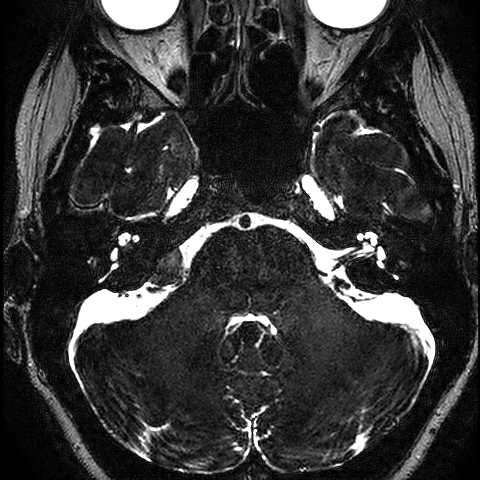
Axial MRI of the internal auditory canals at 3 T in a woman, from routine clinical care. The patient's right is on the left of the image.
T2-weighted 3D DRIVE, slice 24 of 50 (counted upward, 0.5 mm apart).
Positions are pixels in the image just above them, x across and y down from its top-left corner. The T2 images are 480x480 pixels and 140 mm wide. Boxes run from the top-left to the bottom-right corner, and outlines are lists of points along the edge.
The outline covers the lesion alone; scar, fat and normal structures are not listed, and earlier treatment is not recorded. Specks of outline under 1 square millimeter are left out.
Right acoustic neuroma (vestibular schwannoma): box x1=152, y1=249, x2=183, y2=285. It measures 13 x 8.6 mm on this slice (longest diameter and the width at right angles to it). Its signal is lower than that of CSF on this sequence.
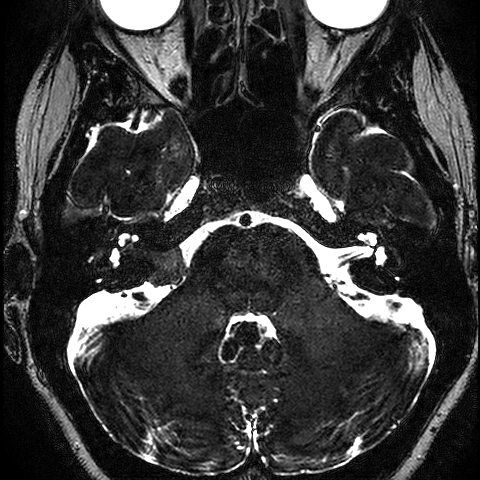
1 mm higher: slice 26/50.
The tumor on this image: box x1=134, y1=248, x2=184, y2=286. It measures 16 x 13 mm on this slice (longest diameter and the width at right angles to it). It is darker than the cerebrospinal fluid.
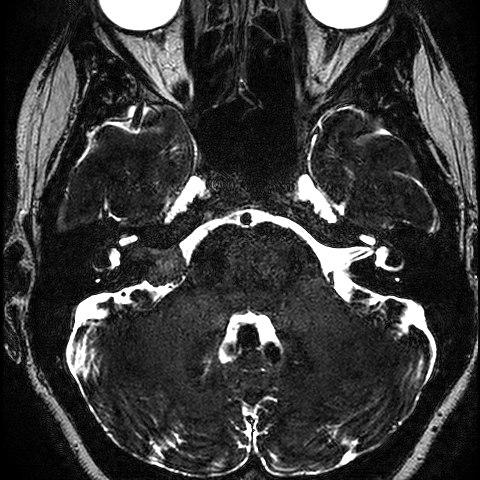
1 mm higher: slice 28/50.
The tumor on this image: box x1=130, y1=245, x2=186, y2=287. It measures 18 x 14 mm on this slice (longest diameter and the width at right angles to it).
These levels pass through the middle part of a right acoustic neuroma (vestibular schwannoma) that spans 12 mm from bottom to top.